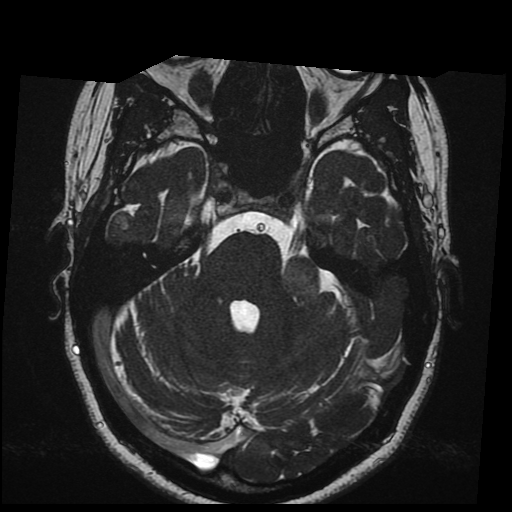
Routine clinical MRI of the inner ear region (axial, 1.5 T), woman; right side of the patient on the left.
FIESTA image, slice 50/68 from the bottom; slice spacing 0.5 mm.
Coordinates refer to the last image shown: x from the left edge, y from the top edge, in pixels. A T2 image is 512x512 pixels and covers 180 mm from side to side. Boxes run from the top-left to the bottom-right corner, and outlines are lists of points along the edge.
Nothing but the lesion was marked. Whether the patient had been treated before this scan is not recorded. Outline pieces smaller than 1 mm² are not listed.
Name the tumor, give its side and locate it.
On the patient's left side there is a vestibular schwannoma: outline [292, 256], [289, 258], [284, 270], [284, 288], [290, 300], [299, 306], [306, 307], [317, 299], [319, 289], [318, 269], [313, 262], [305, 256]. Longest in-plane diameter 18 mm, perpendicular width 13 mm. It is darker than the cerebrospinal fluid.
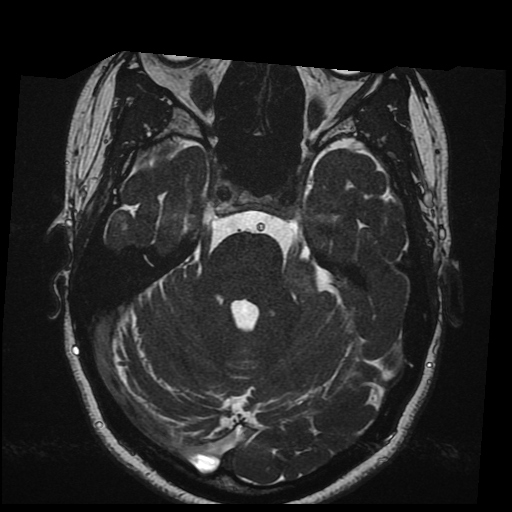
Slice 52 of 68.
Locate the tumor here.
Tumor: outline [291, 259], [285, 266], [285, 286], [295, 302], [309, 302], [317, 295], [316, 272], [308, 261]. Longest in-plane diameter 16 mm, perpendicular width 12 mm. It is darker than the cerebrospinal fluid.
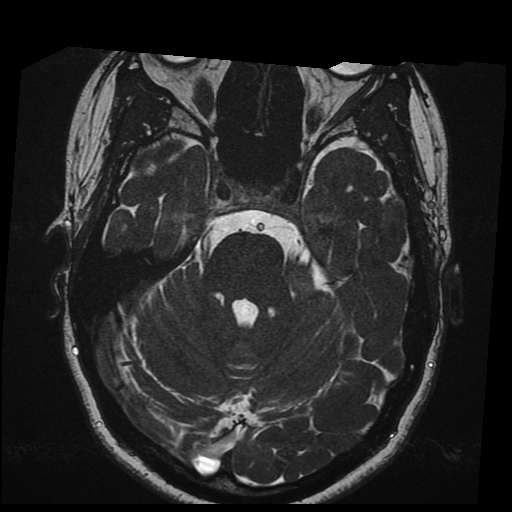
Slice 54 of 68.
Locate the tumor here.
Tumor: outline [295, 264], [294, 268], [290, 272], [290, 277], [289, 277], [291, 290], [293, 292], [293, 295], [298, 300], [306, 301], [313, 295], [314, 292], [313, 278], [309, 273], [309, 268], [306, 265]. Longest in-plane diameter 14 mm, perpendicular width 8.6 mm.
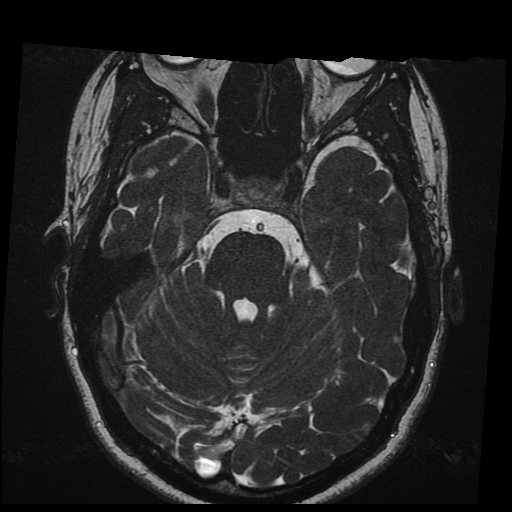
Slice 56 of 68.
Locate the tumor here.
Tumor: outline [298, 270], [298, 272], [296, 274], [296, 278], [295, 278], [295, 284], [299, 290], [306, 290], [311, 284], [310, 276], [307, 273], [307, 271], [305, 271], [303, 269]. Longest in-plane diameter 7.5 mm, perpendicular width 5.9 mm. This is the highest slice with a tumor outline.
These levels pass through the upper part of a left vestibular schwannoma that spans 20 mm from bottom to top.